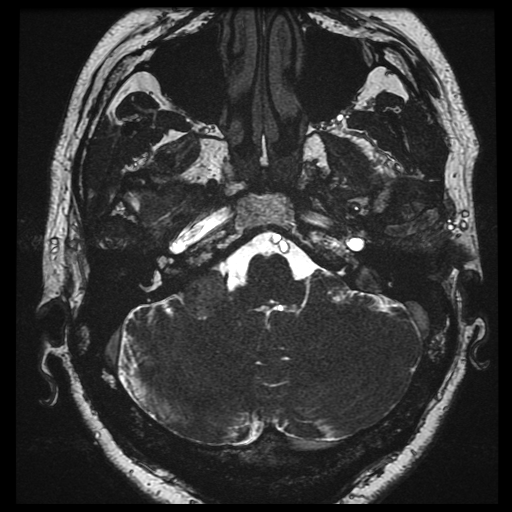
Axial MRI of the internal auditory canals at 1.5 T in a man, from routine clinical care. The patient's right is on the left of the image.
High-resolution T2-weighted (FIESTA), slice 25 of 64 (counted upward, 0.5 mm apart).
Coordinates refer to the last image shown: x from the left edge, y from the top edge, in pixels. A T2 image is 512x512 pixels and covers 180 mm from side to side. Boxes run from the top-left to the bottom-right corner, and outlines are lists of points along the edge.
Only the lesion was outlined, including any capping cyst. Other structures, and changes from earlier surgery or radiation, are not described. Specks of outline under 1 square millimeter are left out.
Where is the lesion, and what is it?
Vestibular schwannoma on the right, outline [220,273], [206,271], [196,276], [188,276], [184,279], [183,300], [189,314], [194,316], [210,316], [223,309], [227,303], [228,289]. On this slice it is 18 mm along its longest axis and 17 mm across. Compared with the bright fluid it appears gray.
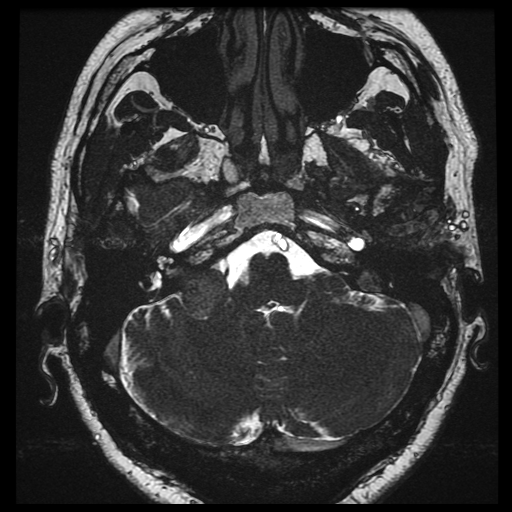
Slice 27 of 64, 1 mm higher.
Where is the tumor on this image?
Tumor: outline [220,270], [203,268], [179,272], [176,280], [177,287], [181,292], [184,307], [189,313], [194,316], [205,317], [222,309], [227,300], [228,286]. On this slice it is 20 mm along its longest axis and 18 mm across. Its signal is lower than that of CSF on this sequence.
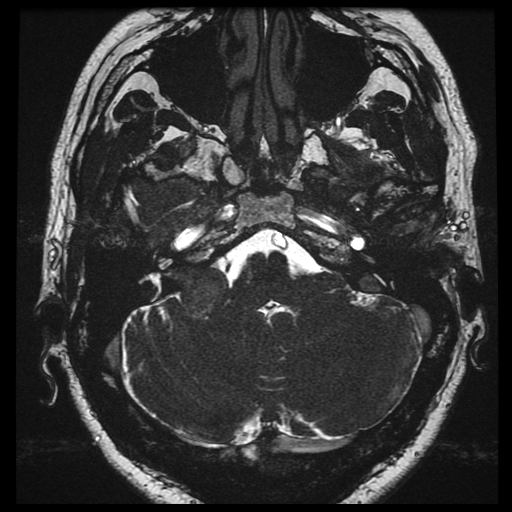
Slice 29 of 64, 1 mm higher.
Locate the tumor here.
Tumor: outline [170,271], [170,278], [179,285], [181,305], [188,315], [194,318], [206,316], [215,311], [224,300], [228,288], [227,279], [223,272], [217,268], [185,267]. On this slice it is 22 mm along its longest axis and 19 mm across.
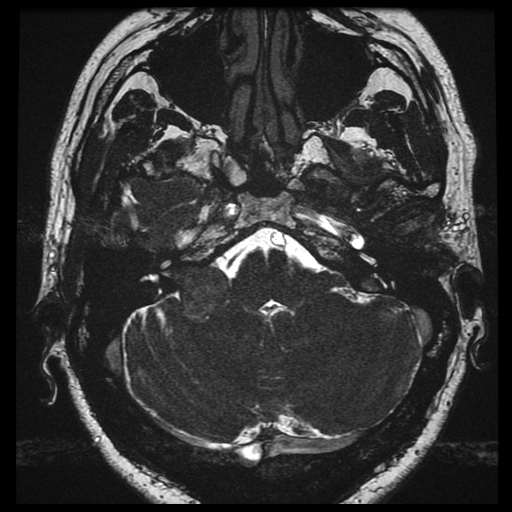
Slice 31 of 64, 1 mm higher.
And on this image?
Tumor: outline [171,272], [171,276], [180,287], [179,300], [183,310], [192,318], [201,319], [219,312], [229,300], [227,277], [218,268], [213,266], [184,266]. On this slice it is 23 mm along its longest axis and 20 mm across. Compared with the bright fluid it appears gray.
These levels pass through the lower part of a right vestibular schwannoma that spans 20 mm from bottom to top.